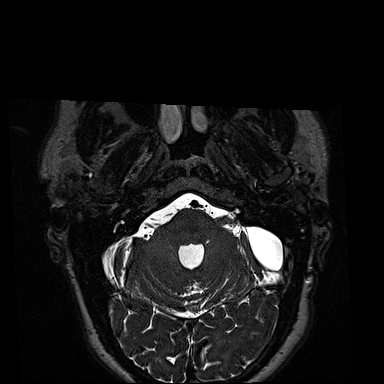
Axial MRI of the internal auditory canals at 3 T in a male patient, from routine clinical care. The patient's right is on the left of the image.
Slice 14 of 56, heavily T2-weighted (0.6 mm spacing, numbered from below).
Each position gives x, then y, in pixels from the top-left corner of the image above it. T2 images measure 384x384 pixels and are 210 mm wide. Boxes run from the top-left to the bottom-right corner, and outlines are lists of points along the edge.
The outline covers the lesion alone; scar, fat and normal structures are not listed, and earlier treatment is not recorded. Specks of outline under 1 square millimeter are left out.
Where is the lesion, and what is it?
On the patient's left side there is a vestibular schwannoma: outline (x=214, y=219), (x=214, y=222), (x=219, y=227), (x=224, y=226), (x=226, y=224), (x=238, y=223), (x=238, y=221), (x=231, y=220), (x=229, y=217). On this slice it is 13 mm along its longest axis and 6.2 mm across. Its signal is lower than that of CSF on this sequence.
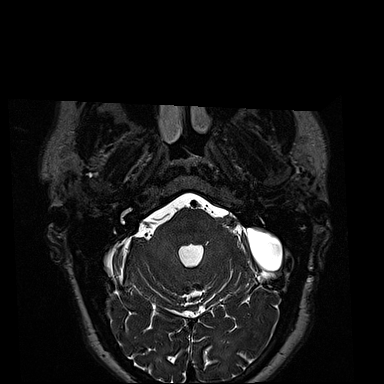
Slice 16 of 56, 1.1 mm higher.
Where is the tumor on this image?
The tumor on this image: outline (x=217, y=218), (x=218, y=223), (x=224, y=223), (x=229, y=228), (x=235, y=228), (x=237, y=225), (x=236, y=219), (x=230, y=215), (x=227, y=215), (x=224, y=218). On this slice it is 12 mm along its longest axis and 6.8 mm across.
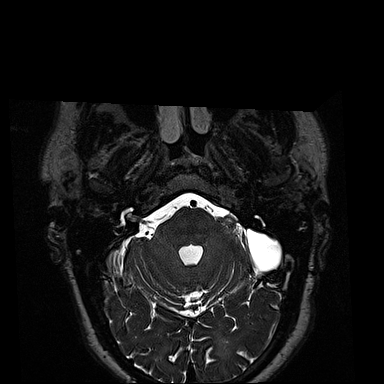
Slice 18 of 56, 1.1 mm higher.
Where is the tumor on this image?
The tumor on this image: outline (x=217, y=218), (x=218, y=223), (x=225, y=223), (x=226, y=222), (x=229, y=225), (x=229, y=229), (x=235, y=229), (x=236, y=228), (x=236, y=221), (x=231, y=215), (x=226, y=215), (x=224, y=219), (x=223, y=218). On this slice it is 12 mm along its longest axis and 7.2 mm across.
These levels pass through the lower part of the tumor, which is 14 mm tall in all.